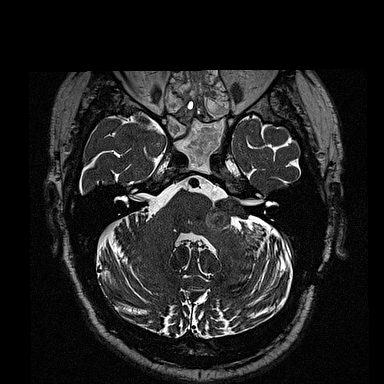
Axial MRI of the internal auditory canals at 3 T in a male patient, from routine clinical care. The patient's right is on the left of the image.
Slice 34 of 60, high-resolution T2-weighted (SPACE) (0.5 mm spacing, numbered from below).
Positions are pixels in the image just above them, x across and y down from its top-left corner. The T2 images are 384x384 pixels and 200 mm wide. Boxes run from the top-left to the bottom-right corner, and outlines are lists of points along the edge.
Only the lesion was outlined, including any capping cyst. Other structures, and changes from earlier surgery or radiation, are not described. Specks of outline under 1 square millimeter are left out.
On the patient's left side there is an acoustic neuroma (vestibular schwannoma): outline (235,196), (228,196), (225,199), (219,199), (215,204), (215,208), (206,213), (205,223), (209,229), (215,232), (220,232), (229,225), (231,215), (237,215), (242,219), (247,219), (247,214), (244,211), (243,206), (239,199). Longest in-plane diameter 22 mm, perpendicular width 17 mm. Its signal is lower than that of CSF on this sequence.
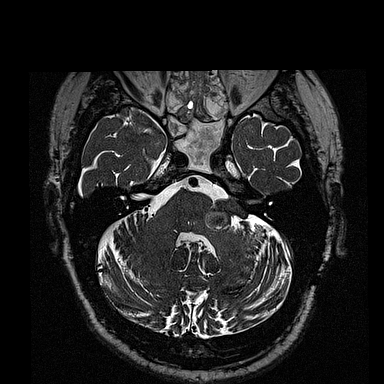
Slice 36 of 60, 1 mm higher.
Schwannoma, outline (248,213), (239,204), (237,204), (233,198), (228,198), (227,200), (217,199), (215,207), (207,211), (204,221), (206,227), (209,230), (220,231), (230,224), (233,215), (238,215), (240,219), (246,219). Longest in-plane diameter 23 mm, perpendicular width 17 mm.
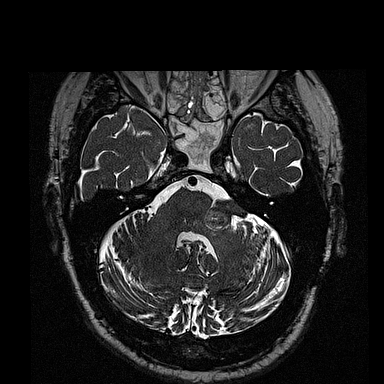
Slice 38 of 60, 1 mm higher.
Schwannoma, outline (247,211), (242,209), (233,200), (217,201), (216,205), (206,212), (205,222), (206,225), (210,228), (215,230), (223,229), (226,225), (228,225), (232,215), (236,215), (238,217), (246,217). Longest in-plane diameter 22 mm, perpendicular width 15 mm.
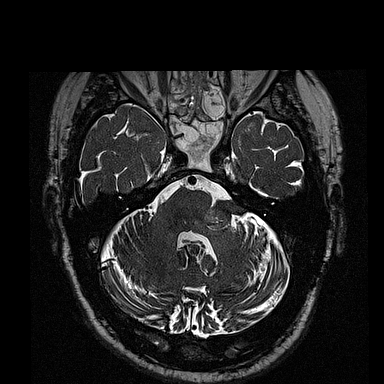
Slice 40 of 60, 1 mm higher.
Schwannoma, outline (205,223), (211,229), (220,229), (229,223), (231,215), (243,215), (247,212), (247,209), (244,209), (239,205), (234,204), (233,202), (219,200), (216,202), (216,204), (214,204), (213,207), (207,210), (205,214). Longest in-plane diameter 23 mm, perpendicular width 14 mm.
These levels pass through the middle part of the tumor, which is 21 mm tall in all.